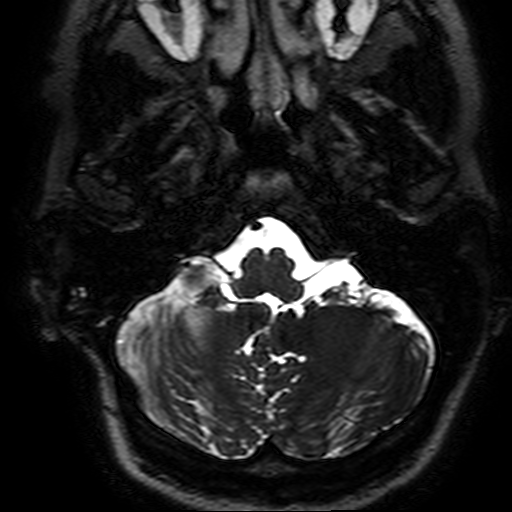
Axial 3 T MRI through the temporal bones and posterior fossa of a female patient; standard radiological display. The slices are somewhat oblique; heights and depths follow the stack.
T2-weighted 3D DRIVE image, slice 28/76 from the bottom; slice spacing 0.5 mm.
FINDINGS:
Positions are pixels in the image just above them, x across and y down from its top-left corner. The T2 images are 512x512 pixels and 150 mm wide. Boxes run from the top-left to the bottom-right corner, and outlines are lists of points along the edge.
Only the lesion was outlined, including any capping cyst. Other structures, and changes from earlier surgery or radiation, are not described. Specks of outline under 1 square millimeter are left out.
There is a right-sided vestibular schwannoma, outline (203,264), (198,264), (196,266), (193,266), (190,271), (186,272), (183,275), (182,280), (188,288), (193,289), (201,284), (201,282), (202,282), (201,274), (202,274), (202,271), (204,270), (204,265). Longest in-plane diameter 8.2 mm, perpendicular width 5.8 mm. Compared with the bright fluid it appears gray.
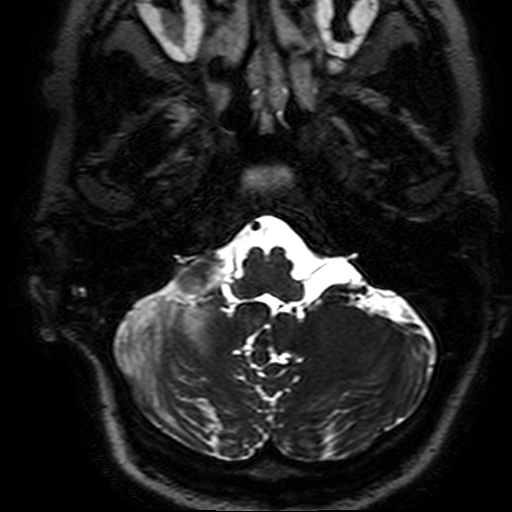
1 mm higher: slice 30/76.
Schwannoma, outline (213,264), (208,261), (200,261), (197,262), (191,269), (183,271), (177,279), (177,285), (179,289), (188,293), (198,293), (199,291), (204,289), (213,280), (212,277). Longest in-plane diameter 12 mm, perpendicular width 7.8 mm.
Impression:
These levels pass through the lower part of the tumor, which is 18 mm tall in all.